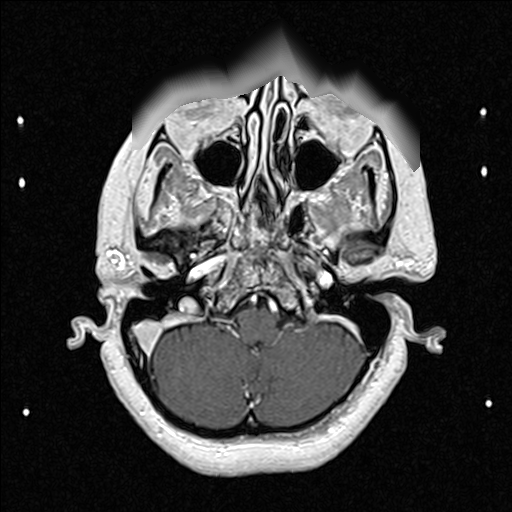
MRI through the posterior fossa, axial plane, 1.5 T. 74-year-old woman; planning study for stereotactic radiosurgery. Anterior is up and the patient's left is on the viewer's right.
Contrast-enhanced T1-weighted image, slice 39/160 from the bottom; slice spacing 1 mm.
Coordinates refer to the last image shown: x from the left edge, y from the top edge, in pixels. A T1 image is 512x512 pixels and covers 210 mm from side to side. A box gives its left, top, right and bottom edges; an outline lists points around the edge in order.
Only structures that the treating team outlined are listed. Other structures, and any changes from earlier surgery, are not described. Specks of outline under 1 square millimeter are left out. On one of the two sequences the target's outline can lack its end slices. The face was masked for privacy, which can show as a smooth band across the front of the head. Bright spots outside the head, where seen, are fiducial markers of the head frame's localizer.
The tumor's outline lies higher up; there is none on this slice.
The right cochlea: box left=184, top=285, right=195, bottom=292.
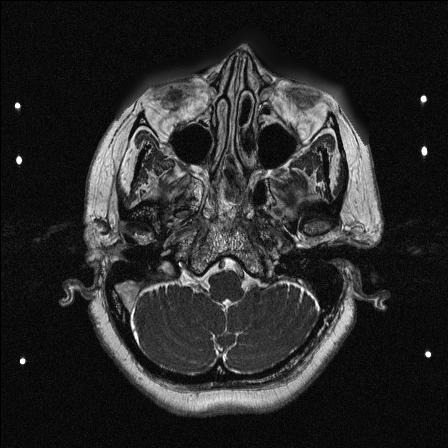
High-resolution T2-weighted (CISS) image at about the same level (slice 41 of 80).
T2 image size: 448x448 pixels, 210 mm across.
The tumor's outline lies higher up; there is none on this slice.
The right cochlea: box left=161, top=250, right=170, bottom=256.
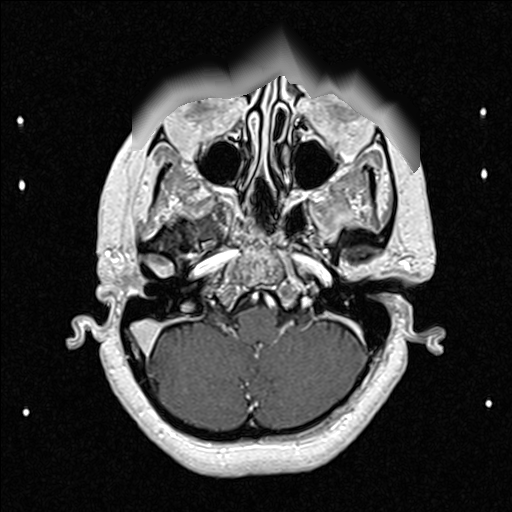
Slice 40 of 160, contrast-enhanced T1-weighted.
The tumor's outline lies higher up; there is none on this slice.
The right cochlea: box left=183, top=283, right=197, bottom=294.
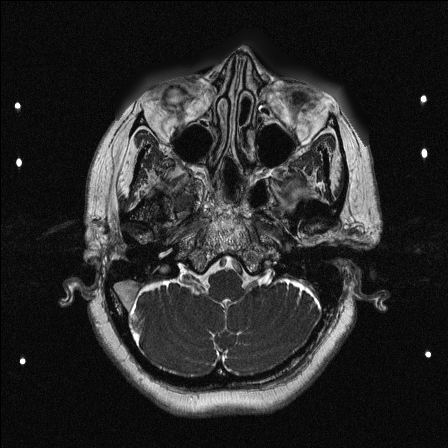
High-resolution T2-weighted (CISS) image at about the same level (slice 42 of 80).
The tumor's outline lies higher up; there is none on this slice.
The right cochlea: box left=159, top=248, right=172, bottom=258.
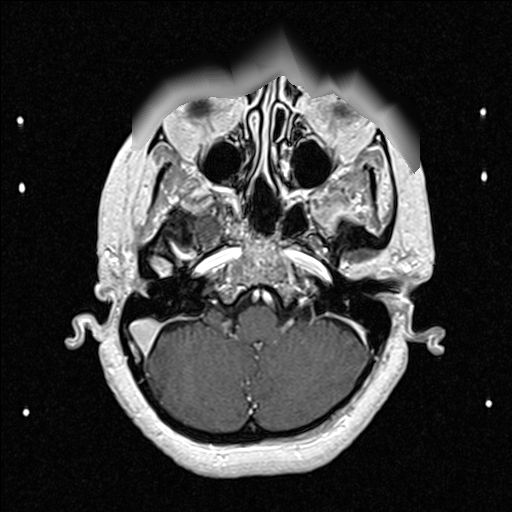
Slice 41 of 160, contrast-enhanced T1-weighted.
The right cochlea: box left=194, top=282, right=198, bottom=287.
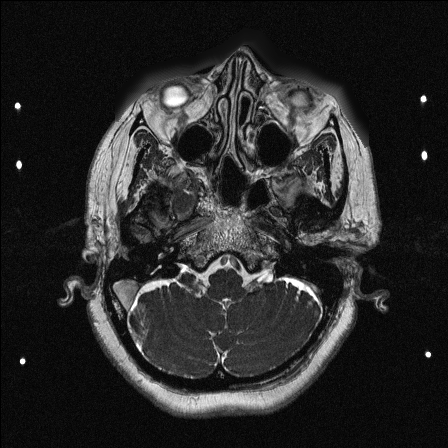
High-resolution T2-weighted (CISS) image at about the same level (slice 43 of 80).
The right cochlea: box left=170, top=247, right=174, bottom=252.
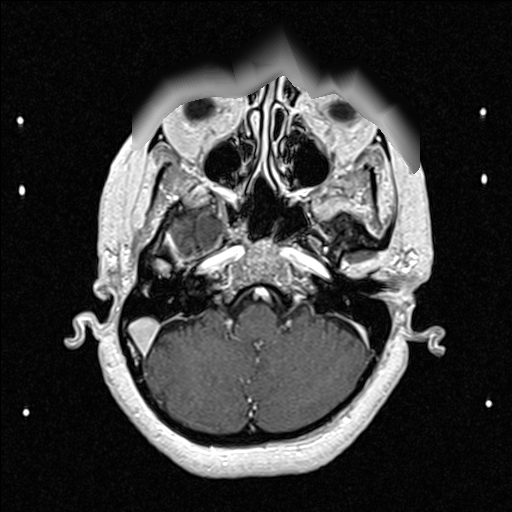
Slice 42 of 160, contrast-enhanced T1-weighted.
The right cochlea: 2 parts, box left=186, top=280, right=193, bottom=289; box left=194, top=281, right=199, bottom=286.
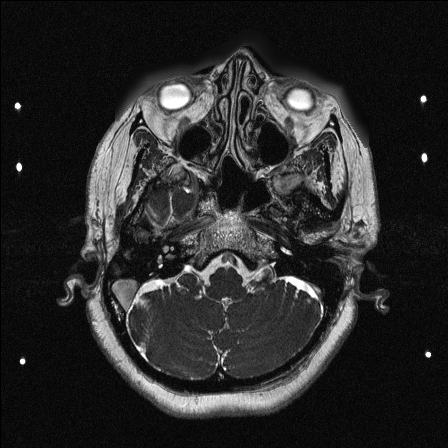
High-resolution T2-weighted (CISS) image at about the same level (slice 44 of 80).
The right cochlea: 2 parts, box left=163, top=246, right=169, bottom=253; box left=170, top=247, right=174, bottom=251.
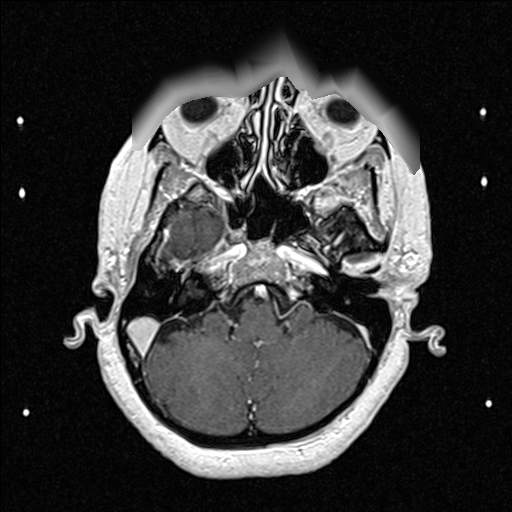
Slice 43 of 160, contrast-enhanced T1-weighted.
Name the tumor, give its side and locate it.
On the patient's right side there is a vestibular schwannoma (acoustic neuroma): box left=210, top=304, right=214, bottom=307. It measures 1.5 x 1.1 mm on this slice (longest diameter and the width at right angles to it). It enhances and is brighter than brain. The tumor's outline begins on this slice and continues upward.
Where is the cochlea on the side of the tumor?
The right cochlea: 2 parts, box left=185, top=279, right=193, bottom=290; box left=194, top=281, right=199, bottom=285.
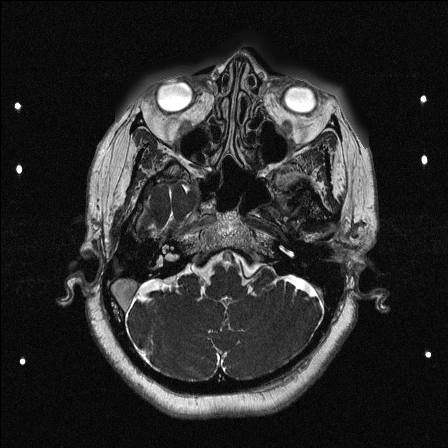
High-resolution T2-weighted (CISS) image at about the same level (slice 45 of 80).
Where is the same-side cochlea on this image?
The right cochlea: 2 parts, box left=162, top=245, right=169, bottom=254; box left=170, top=246, right=174, bottom=250.
These levels pass through the lower part of a right vestibular schwannoma (acoustic neuroma) that spans 11 mm from bottom to top.
The shortest distance from the tumor to the cochlea, over all slices, is 1.8 mm.